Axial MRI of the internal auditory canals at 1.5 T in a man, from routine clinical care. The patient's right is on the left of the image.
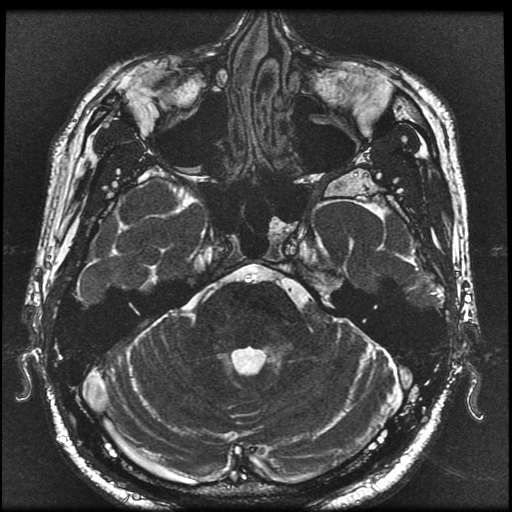
Heavily T2-weighted 3D FIESTA, slice 49 of 64 (counted upward, 0.5 mm apart).
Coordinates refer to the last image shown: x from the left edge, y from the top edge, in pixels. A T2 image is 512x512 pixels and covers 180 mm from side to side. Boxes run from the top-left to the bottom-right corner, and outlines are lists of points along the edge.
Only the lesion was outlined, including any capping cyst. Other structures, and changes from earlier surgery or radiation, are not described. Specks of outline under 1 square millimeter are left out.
On the patient's left side there is a vestibular schwannoma: box (x1=304 y1=302 x2=330 y2=330). Longest in-plane diameter 12 mm, perpendicular width 7.8 mm. Compared with the bright fluid it appears gray.
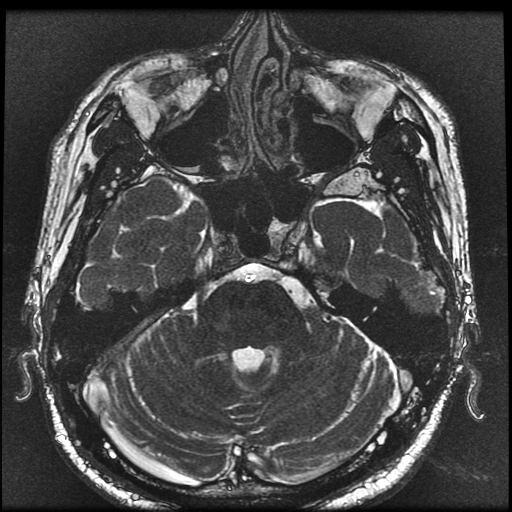
Slice 51 of 64, 1 mm higher.
Tumor: box (x1=302 y1=305 x2=322 y2=323). Longest in-plane diameter 7.5 mm, perpendicular width 6.6 mm.
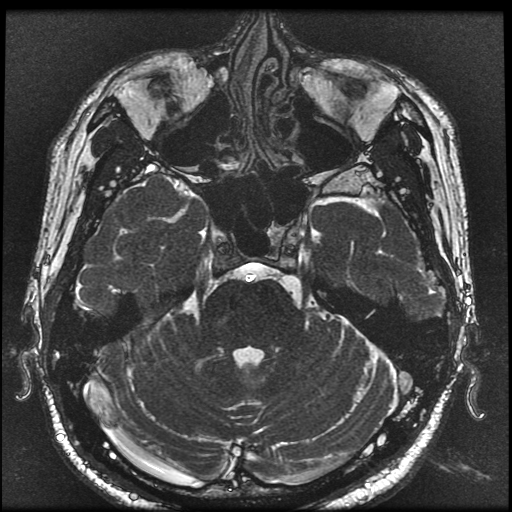
Slice 53 of 64, 1 mm higher.
Tumor: box (x1=304 y1=308 x2=318 y2=320). Longest in-plane diameter 5.4 mm, perpendicular width 4.6 mm. This is the highest slice with a tumor outline.
These levels pass through the upper part of a left vestibular schwannoma that spans 12 mm from bottom to top.